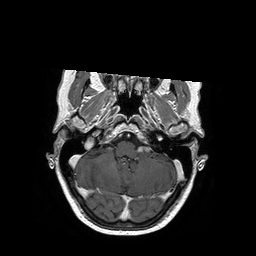
Routine MRI of the internal auditory meatuses and cerebellopontine angles, axial plane, 1.5 T, female patient. The patient's left is on the viewer's right.
Contrast-enhanced T1-weighted, slice 29 of 95 (counted upward, 2 mm apart).
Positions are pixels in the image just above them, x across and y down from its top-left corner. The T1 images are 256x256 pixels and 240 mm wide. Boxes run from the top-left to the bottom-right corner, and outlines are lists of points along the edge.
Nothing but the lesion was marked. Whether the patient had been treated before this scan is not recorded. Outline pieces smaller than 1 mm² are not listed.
Left acoustic neuroma (vestibular schwannoma): box x1=137, y1=146, x2=150, y2=153. It measures 13 x 7.7 mm on this slice (longest diameter and the width at right angles to it). It enhances and is brighter than brain. This slice clips the lower edge of the tumor.
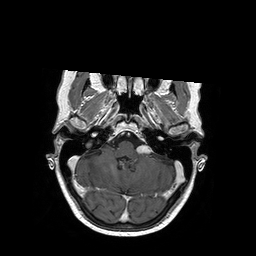
Slice 30 of 95.
Schwannoma, box x1=136, y1=145, x2=153, y2=154. It measures 16 x 9.6 mm on this slice (longest diameter and the width at right angles to it).
These levels pass through the lower part of a left acoustic neuroma (vestibular schwannoma) that spans 16 mm from bottom to top.